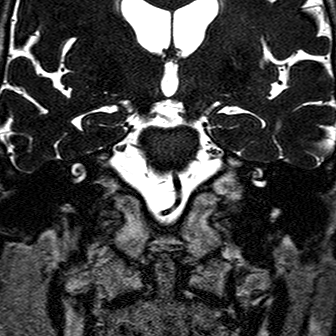
Coronal 1.5 T MRI through the temporal bones and posterior fossa of a man; standard radiological display.
Slice 15 of 40, high-resolution T2-weighted (DRIVE) (0.7 mm spacing, numbered from anterior to posterior).
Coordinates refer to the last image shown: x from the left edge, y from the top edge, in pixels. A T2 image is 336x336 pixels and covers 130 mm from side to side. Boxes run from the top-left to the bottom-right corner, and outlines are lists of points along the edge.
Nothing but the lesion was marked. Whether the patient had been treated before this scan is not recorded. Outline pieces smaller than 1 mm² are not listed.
On the patient's right side there is an acoustic neuroma (vestibular schwannoma): box {"left": 86, "top": 163, "right": 93, "bottom": 165}. It measures 2.8 x 1.2 mm on this slice (longest diameter and the width at right angles to it). This slice clips the front edge of the tumor.
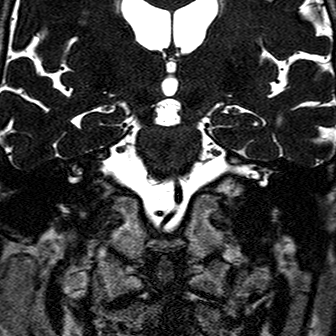
Slice 17 of 40.
The tumor on this image: box {"left": 78, "top": 159, "right": 101, "bottom": 176}. It measures 9 x 7.2 mm on this slice (longest diameter and the width at right angles to it).
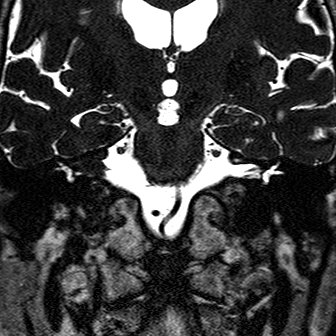
Slice 19 of 40.
The tumor on this image: box {"left": 77, "top": 159, "right": 104, "bottom": 176}. It measures 11 x 7.4 mm on this slice (longest diameter and the width at right angles to it). Its signal is lower than that of CSF on this sequence.
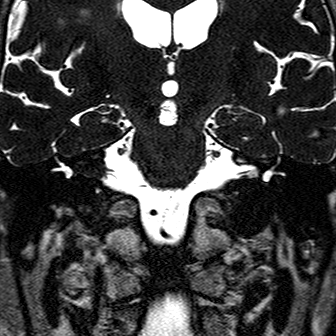
Slice 21 of 40.
The tumor on this image: box {"left": 79, "top": 158, "right": 108, "bottom": 178}. It measures 11 x 9.3 mm on this slice (longest diameter and the width at right angles to it). Compared with the bright fluid it appears gray.
These levels pass through the front part of a right acoustic neuroma (vestibular schwannoma) that spans 11 mm from front to back.